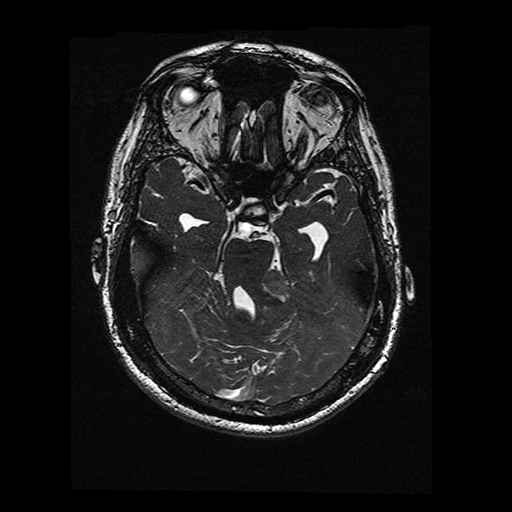
Axial MRI of the internal auditory canals at 1.5 T in a male patient, from routine clinical care. The patient's right is on the left of the image.
Slice 102 of 144, high-resolution T2-weighted (FIESTA) (0.4 mm spacing, numbered from below).
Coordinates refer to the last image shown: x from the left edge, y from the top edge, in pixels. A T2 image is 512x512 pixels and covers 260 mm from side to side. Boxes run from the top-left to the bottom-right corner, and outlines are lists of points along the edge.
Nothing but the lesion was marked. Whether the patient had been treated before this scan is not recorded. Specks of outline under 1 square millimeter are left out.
On the patient's left side there is a vestibular schwannoma: outline [267, 270], [265, 276], [262, 279], [263, 291], [279, 302], [283, 302], [287, 300], [291, 293], [291, 283], [289, 279], [287, 279], [278, 269]. Longest in-plane diameter 18 mm, perpendicular width 14 mm. Its signal is lower than that of CSF on this sequence.
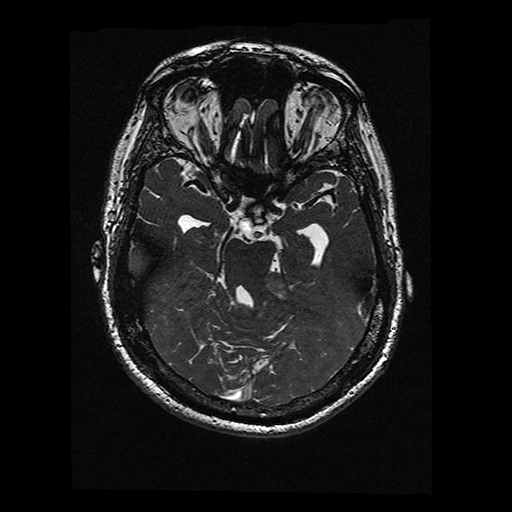
Slice 105 of 144.
The tumor on this image: outline [270, 271], [266, 276], [266, 285], [269, 292], [278, 300], [281, 301], [287, 300], [289, 297], [289, 292], [285, 278], [279, 273], [276, 273], [275, 271]. Longest in-plane diameter 17 mm, perpendicular width 10 mm. Its signal is lower than that of CSF on this sequence.
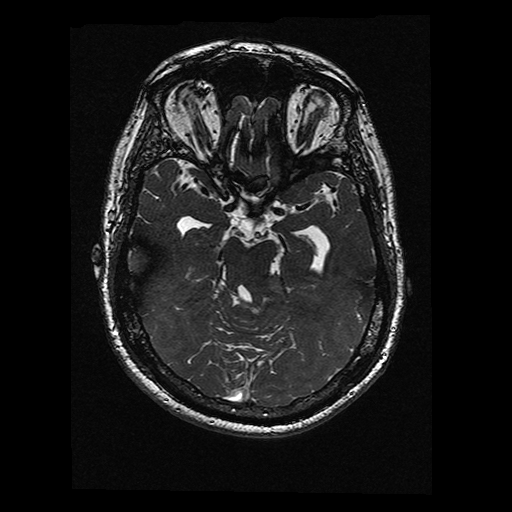
Slice 108 of 144.
The tumor on this image: outline [273, 275], [273, 276], [271, 276], [270, 281], [269, 281], [269, 291], [271, 293], [276, 294], [281, 291], [281, 289], [283, 288], [283, 284], [282, 284], [282, 279], [280, 276]. Longest in-plane diameter 9.7 mm, perpendicular width 7.5 mm.
These levels pass through the upper part of the tumor, which is 32 mm tall in all.